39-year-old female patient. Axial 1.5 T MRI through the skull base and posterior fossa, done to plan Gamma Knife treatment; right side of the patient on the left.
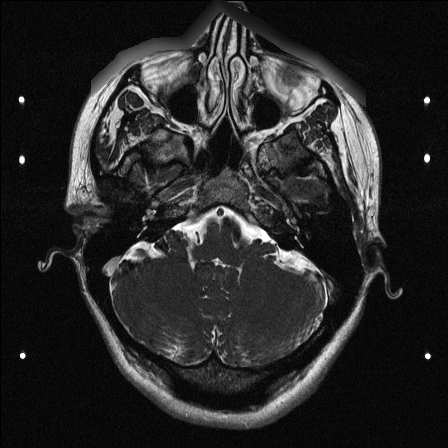
High-resolution T2-weighted (CISS), slice 31 of 80 (counted upward, 1.5 mm apart).
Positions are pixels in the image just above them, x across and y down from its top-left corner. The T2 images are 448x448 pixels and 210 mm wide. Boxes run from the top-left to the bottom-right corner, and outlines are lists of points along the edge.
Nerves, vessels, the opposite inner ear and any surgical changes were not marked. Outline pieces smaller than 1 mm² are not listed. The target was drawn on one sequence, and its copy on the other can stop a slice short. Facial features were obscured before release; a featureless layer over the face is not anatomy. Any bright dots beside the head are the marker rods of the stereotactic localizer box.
Left cochlea: box (x1=291 y1=217 x2=297 y2=224).
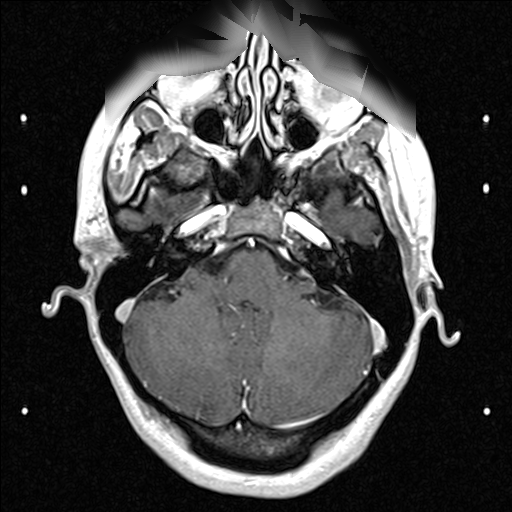
Post-gadolinium T1-weighted, slice 41 of 120 (counted upward, 1.5 mm apart).
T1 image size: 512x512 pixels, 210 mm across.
Left cochlea: box (x1=331 y1=253 x2=338 y2=261).
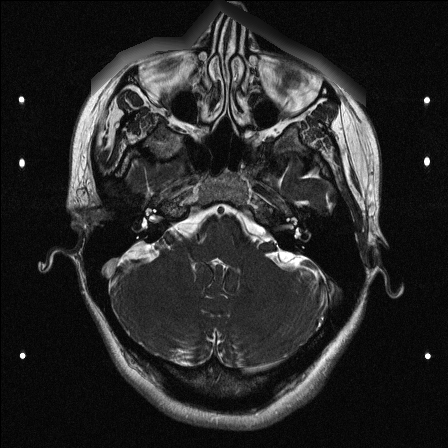
Nearly the same level, high-resolution T2-weighted (CISS), slice 32/80.
On the patient's left side there is a vestibular schwannoma (acoustic neuroma): box (x1=264 y1=230 x2=271 y2=238). It measures 3.9 x 3.5 mm on this slice (longest diameter and the width at right angles to it). This is the lowest slice with a tumor outline.
Left cochlea: box (x1=291 y1=217 x2=298 y2=225).
These levels pass through the lower part of the tumor, which is 15 mm tall in all.
At their closest over all slices, the outlines of the tumor and the cochlea are 2.6 mm apart.